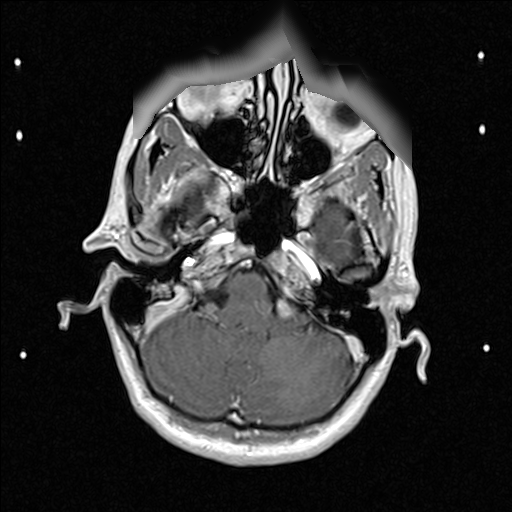
Axial MRI of the head at 1.5 T in a 55-year-old female patient, acquired for Gamma Knife radiosurgery planning. The patient's right is on the left of the image.
T1-weighted with contrast, slice 43 of 120 (counted upward, 1.5 mm apart).
FINDINGS:
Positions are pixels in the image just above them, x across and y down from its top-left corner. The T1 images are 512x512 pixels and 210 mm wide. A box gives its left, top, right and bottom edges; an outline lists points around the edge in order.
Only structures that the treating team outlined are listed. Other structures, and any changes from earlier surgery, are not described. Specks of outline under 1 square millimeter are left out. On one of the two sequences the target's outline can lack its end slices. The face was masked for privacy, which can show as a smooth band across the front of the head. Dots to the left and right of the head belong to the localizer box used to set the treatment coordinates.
On the patient's left side there is an acoustic neuroma (vestibular schwannoma): box left=278, top=301, right=292, bottom=317. It measures 7.3 x 5.1 mm on this slice (longest diameter and the width at right angles to it). It is bright after contrast. This is the lowest slice with a tumor outline.
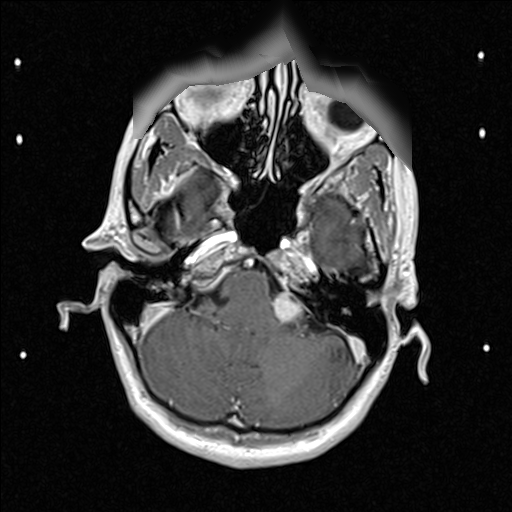
Next slice up, T1-weighted with contrast (44 of 120).
Tumor: box left=274, top=292, right=301, bottom=322. It measures 12 x 11 mm on this slice (longest diameter and the width at right angles to it). It enhances strongly and fairly evenly.
The left cochlea: box left=322, top=288, right=330, bottom=297.
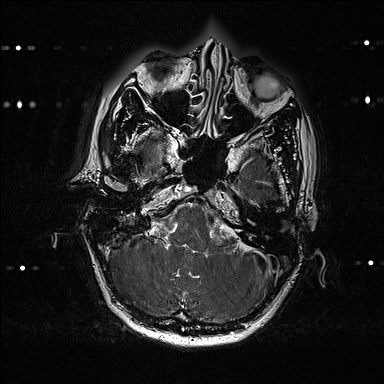
T2-weighted 3D turbo spin-echo image at about the same level (slice 15 of 40).
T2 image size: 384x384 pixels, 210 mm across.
Tumor: box left=212, top=223, right=229, bottom=242. It measures 10 x 8.9 mm on this slice (longest diameter and the width at right angles to it).
The left cochlea: box left=247, top=218, right=255, bottom=226.
Summary:
These levels pass through the lower part of a left acoustic neuroma (vestibular schwannoma) that spans 22 mm from bottom to top.
The shortest distance from the tumor to the cochlea, over all slices, is 3.6 mm.